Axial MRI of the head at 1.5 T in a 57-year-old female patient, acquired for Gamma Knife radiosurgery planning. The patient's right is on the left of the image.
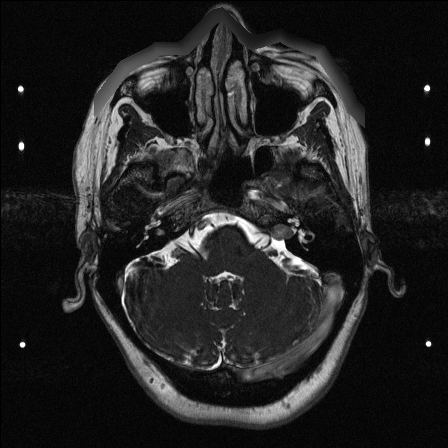
CISS, slice 27 of 80 (counted upward, 1.5 mm apart).
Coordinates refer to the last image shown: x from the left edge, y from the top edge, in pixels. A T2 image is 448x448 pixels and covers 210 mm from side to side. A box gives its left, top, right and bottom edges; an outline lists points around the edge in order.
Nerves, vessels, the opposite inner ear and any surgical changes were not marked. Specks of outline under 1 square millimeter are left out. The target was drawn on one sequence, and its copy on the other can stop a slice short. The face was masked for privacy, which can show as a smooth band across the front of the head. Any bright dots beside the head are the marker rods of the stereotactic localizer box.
Vestibular schwannoma on the left, box (x1=271 y1=224 x2=293 y2=240). On this slice it is 10 mm along its longest axis and 7.6 mm across. It is darker than the cerebrospinal fluid.
Left cochlea: box (x1=287 y1=216 x2=300 y2=227).
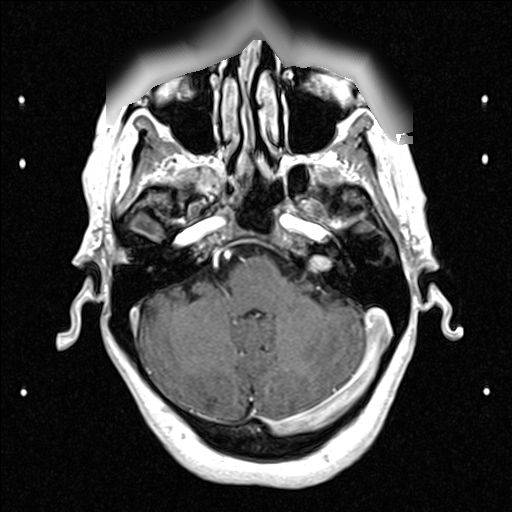
Nearly the same level, post-gadolinium T1-weighted, slice 36/120.
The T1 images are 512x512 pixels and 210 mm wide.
Schwannoma, box (x1=308 y1=255 x2=332 y2=273). On this slice it is 9.7 mm along its longest axis and 7.7 mm across. The lesion enhances fairly homogeneously.
Left cochlea: box (x1=325 y1=245 x2=340 y2=257).
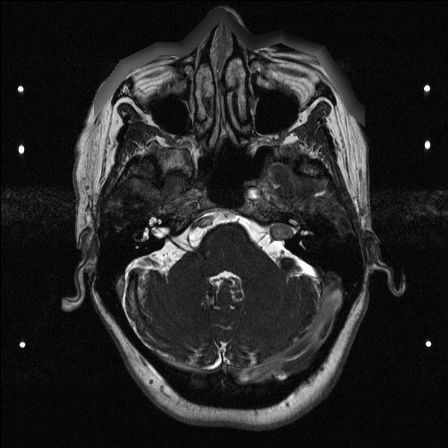
Slice 28 of 80, CISS.
Schwannoma, box (x1=270 y1=223 x2=293 y2=241). On this slice it is 11 mm along its longest axis and 8.2 mm across. It is darker than the cerebrospinal fluid.
Left cochlea: box (x1=289 y1=219 x2=298 y2=225).
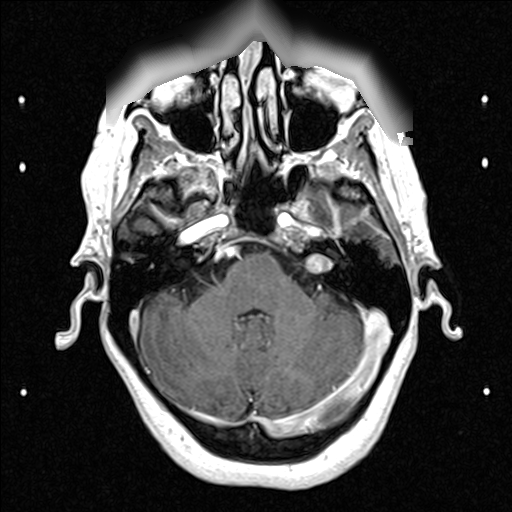
Nearly the same level, post-gadolinium T1-weighted, slice 37/120.
Schwannoma, box (x1=306 y1=253 x2=333 y2=273). On this slice it is 11 mm along its longest axis and 8.2 mm across. Enhancement is strong and mostly uniform.
Left cochlea: box (x1=327 y1=248 x2=339 y2=257).
Left vestibular schwannoma, 11 x 8.2 mm at its widest on T1, 7.5 mm craniocaudally; volume 0.33 cm³.
The shortest distance from the tumor to the cochlea, over all slices, is 1.8 mm.